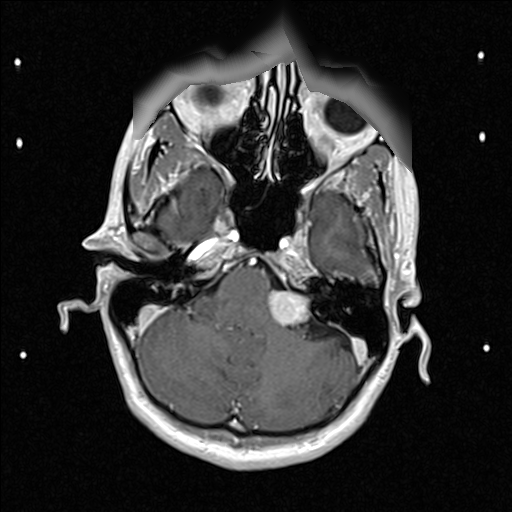
Axial MRI of the head at 1.5 T in a 55-year-old female patient, acquired for Gamma Knife radiosurgery planning. The patient's right is on the left of the image.
Contrast-enhanced T1-weighted 3D gradient-echo, slice 45 of 120 (counted upward, 1.5 mm apart).
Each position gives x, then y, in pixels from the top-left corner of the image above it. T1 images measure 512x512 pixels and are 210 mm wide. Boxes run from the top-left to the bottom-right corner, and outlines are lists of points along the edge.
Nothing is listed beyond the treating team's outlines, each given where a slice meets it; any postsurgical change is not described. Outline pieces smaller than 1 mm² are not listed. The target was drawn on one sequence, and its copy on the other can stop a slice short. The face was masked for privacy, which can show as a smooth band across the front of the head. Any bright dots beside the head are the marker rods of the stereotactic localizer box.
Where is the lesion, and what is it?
Left acoustic neuroma (vestibular schwannoma): box [269, 291, 308, 324]. On this slice it is 18 mm along its longest axis and 15 mm across. The lesion enhances fairly homogeneously.
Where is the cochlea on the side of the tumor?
Left cochlea: 2 parts, box [326, 286, 332, 293]; box [320, 287, 324, 292].
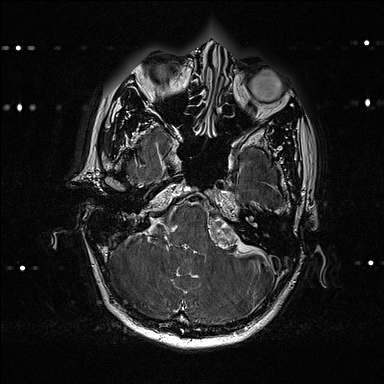
T2-weighted 3D turbo spin-echo image at about the same level (slice 16 of 40).
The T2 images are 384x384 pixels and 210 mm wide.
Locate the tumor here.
Tumor: box [209, 221, 235, 244]. On this slice it is 16 mm along its longest axis and 13 mm across.
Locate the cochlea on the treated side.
Left cochlea: 2 parts, box [250, 216, 254, 221]; box [246, 217, 249, 222].
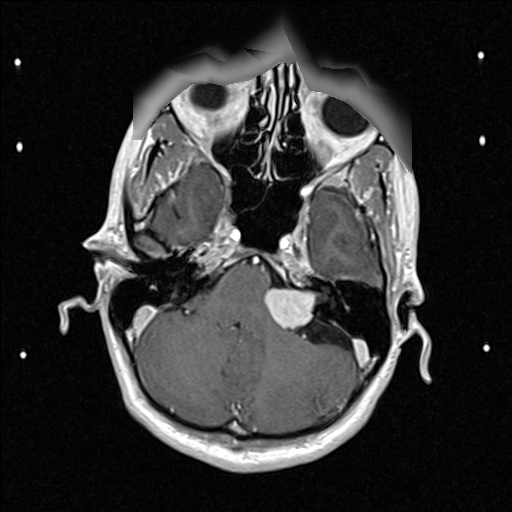
Next slice up, contrast-enhanced T1-weighted 3D gradient-echo (46 of 120).
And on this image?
Tumor: box [265, 289, 315, 327]. On this slice it is 21 mm along its longest axis and 18 mm across. It enhances strongly and fairly evenly.
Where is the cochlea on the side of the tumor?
Left cochlea: box [321, 286, 331, 294].
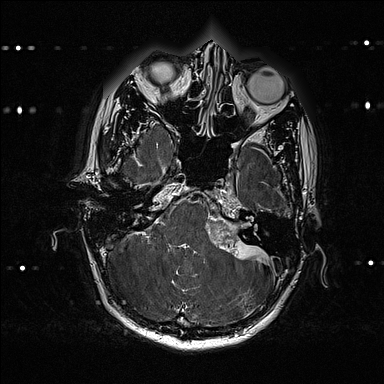
T2-weighted 3D turbo spin-echo image at about the same level (slice 17 of 40).
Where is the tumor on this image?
Tumor: box [205, 219, 240, 246]. On this slice it is 20 mm along its longest axis and 17 mm across.
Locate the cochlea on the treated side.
Left cochlea: box [245, 216, 254, 222].
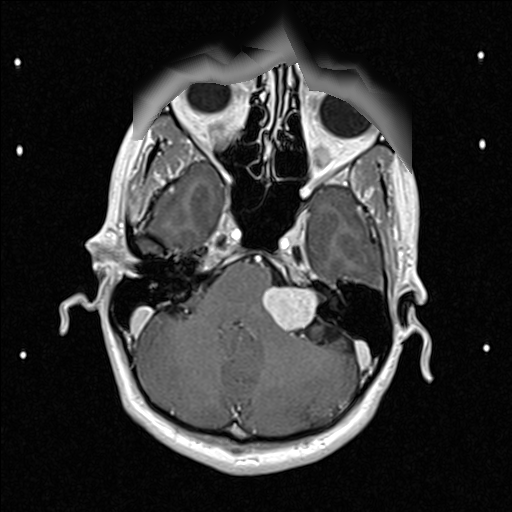
Next slice up, contrast-enhanced T1-weighted 3D gradient-echo (47 of 120).
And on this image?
Tumor: box [263, 288, 317, 330]. On this slice it is 22 mm along its longest axis and 19 mm across.
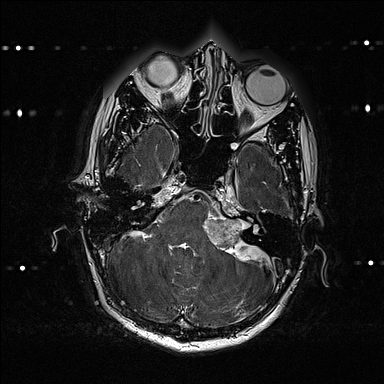
T2-weighted 3D turbo spin-echo image at about the same level (slice 18 of 40).
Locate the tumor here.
Tumor: box [203, 218, 242, 248]. On this slice it is 22 mm along its longest axis and 18 mm across.
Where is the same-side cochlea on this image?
Left cochlea: box [247, 217, 254, 222].
These levels pass through the lower part of a left acoustic neuroma (vestibular schwannoma) that spans 22 mm from bottom to top.
At their closest over all slices, the outlines of the tumor and the cochlea are 3.6 mm apart.